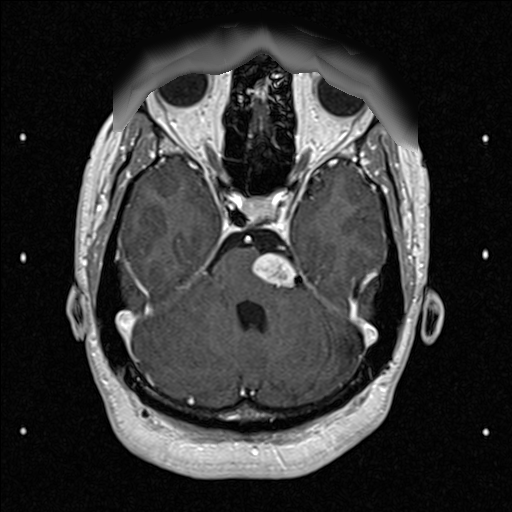
Stereotactic planning MRI (1.5 T), axial, 25-year-old female patient. Standard radiological display.
T1-weighted with contrast, slice 45 of 120 (counted upward, 1.5 mm apart).
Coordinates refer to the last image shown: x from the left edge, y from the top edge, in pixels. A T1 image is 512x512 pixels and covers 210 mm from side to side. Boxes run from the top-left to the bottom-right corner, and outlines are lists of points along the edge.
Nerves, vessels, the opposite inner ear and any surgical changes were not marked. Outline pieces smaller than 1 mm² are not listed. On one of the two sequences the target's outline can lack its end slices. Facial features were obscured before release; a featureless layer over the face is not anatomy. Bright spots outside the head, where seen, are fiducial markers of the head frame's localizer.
On the patient's left side there is a vestibular schwannoma: box left=251, top=253, right=294, bottom=288. On this slice it is 19 mm along its longest axis and 13 mm across. It is bright after contrast.
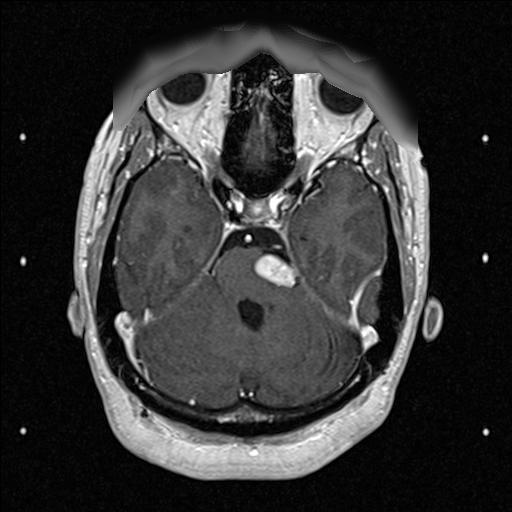
Next slice up, T1-weighted with contrast (46 of 120).
Schwannoma, box left=254, top=254, right=295, bottom=288. On this slice it is 18 mm along its longest axis and 10 mm across. It enhances strongly and fairly evenly.
These levels pass through the upper part of a left vestibular schwannoma that spans 24 mm from bottom to top.